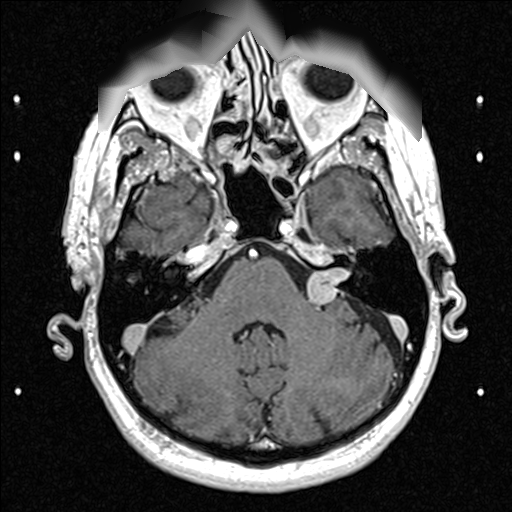
69-year-old man. Axial 1.5 T MRI through the skull base and posterior fossa, done to plan Gamma Knife treatment; right side of the patient on the left.
Slice 37 of 120, contrast-enhanced T1-weighted (1.5 mm spacing, numbered from below).
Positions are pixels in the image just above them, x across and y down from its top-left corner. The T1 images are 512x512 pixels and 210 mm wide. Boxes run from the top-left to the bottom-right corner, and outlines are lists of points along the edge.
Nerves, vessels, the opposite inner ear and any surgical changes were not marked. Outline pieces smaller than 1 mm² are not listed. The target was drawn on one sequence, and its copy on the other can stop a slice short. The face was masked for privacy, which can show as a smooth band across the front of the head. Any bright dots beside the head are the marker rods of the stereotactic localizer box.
On the patient's left side there is a vestibular schwannoma: box (x1=307 y1=268 x2=350 y2=305). Longest in-plane diameter 20 mm, perpendicular width 14 mm. It is bright after contrast.
Cochlea on the left, box (x1=342 y1=260 x2=351 y2=267).
Left vestibular schwannoma, 20 x 14 mm at its widest on T1, 15 mm craniocaudally; volume 1.4 cm³.
At their closest over all slices, the outlines of the tumor and the cochlea are 1.6 mm apart.